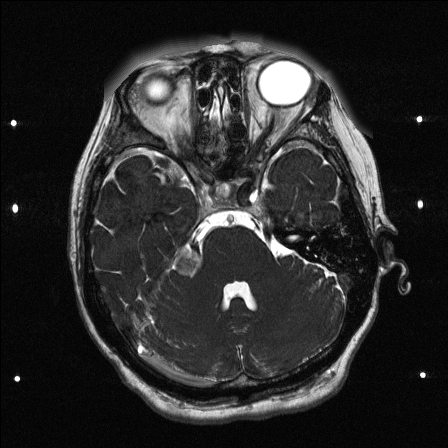
Stereotactic planning MRI (1.5 T), axial, 63-year-old female patient. Standard radiological display.
Thin-slice T2-weighted CISS image, slice 26/80 from the bottom; slice spacing 1.5 mm.
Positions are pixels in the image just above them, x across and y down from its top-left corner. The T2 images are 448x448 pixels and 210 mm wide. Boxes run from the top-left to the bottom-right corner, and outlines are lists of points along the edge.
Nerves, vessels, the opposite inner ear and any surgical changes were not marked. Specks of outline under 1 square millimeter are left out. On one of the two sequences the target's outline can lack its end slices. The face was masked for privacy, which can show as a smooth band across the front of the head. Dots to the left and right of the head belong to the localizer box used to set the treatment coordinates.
Vestibular schwannoma on the right, box [175, 251, 202, 276]. Longest in-plane diameter 13 mm, perpendicular width 12 mm. It is darker than the cerebrospinal fluid.
This level passes through the upper part of the tumor, which is 18 mm tall in all.